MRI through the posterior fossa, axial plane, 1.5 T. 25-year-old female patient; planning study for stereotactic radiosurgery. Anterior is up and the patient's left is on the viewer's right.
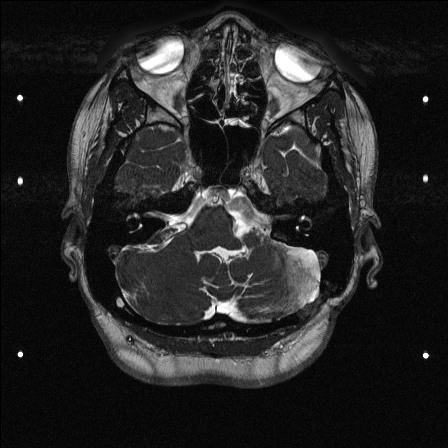
CISS image, slice 17/80 from the bottom; slice spacing 1.5 mm.
FINDINGS:
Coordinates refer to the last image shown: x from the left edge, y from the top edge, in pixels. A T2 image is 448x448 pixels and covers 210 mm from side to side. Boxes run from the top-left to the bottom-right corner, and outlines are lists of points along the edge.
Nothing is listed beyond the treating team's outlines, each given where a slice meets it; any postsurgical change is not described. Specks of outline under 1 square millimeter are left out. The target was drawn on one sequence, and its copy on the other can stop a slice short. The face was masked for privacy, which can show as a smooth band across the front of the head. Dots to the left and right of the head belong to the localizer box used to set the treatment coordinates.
Vestibular schwannoma (acoustic neuroma) on the left, outline [268,227], [264,228], [252,225], [247,225], [237,213], [229,211], [226,208], [227,203], [232,199], [240,196], [248,199], [256,211], [257,217], [263,222], [268,223]. On this slice it is 22 mm along its longest axis and 11 mm across. It is darker than the cerebrospinal fluid.
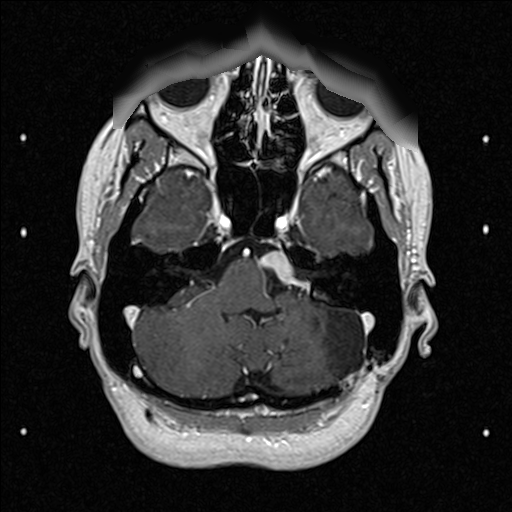
The matching post-gadolinium T1-weighted slice (38 of 120).
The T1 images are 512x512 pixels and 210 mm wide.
Tumor: outline [309,287], [303,288], [289,283], [284,284], [273,269], [263,267], [260,263], [260,259], [265,254], [275,250], [285,254], [293,268], [294,277], [301,281], [309,281]. On this slice it is 23 mm along its longest axis and 11 mm across. Enhancement is strong and mostly uniform.
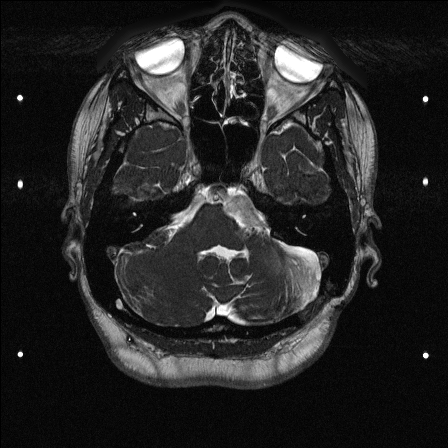
CISS, one slice higher (18/80).
Tumor: box {"left": 222, "top": 195, "right": 260, "bottom": 226}. On this slice it is 19 mm along its longest axis and 13 mm across.
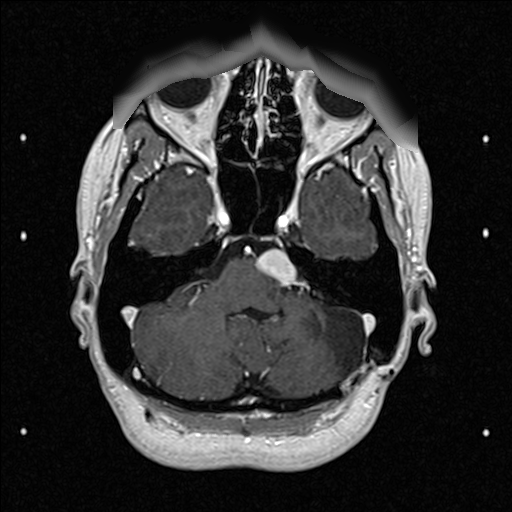
The matching post-gadolinium T1-weighted slice (39 of 120).
Tumor: box {"left": 254, "top": 249, "right": 297, "bottom": 283}. On this slice it is 19 mm along its longest axis and 12 mm across. It enhances strongly and fairly evenly.
IMPRESSION:
Left vestibular schwannoma (acoustic neuroma), 23 x 11 mm at its widest on T1, 24 mm craniocaudally; volume 3.2 cm³.